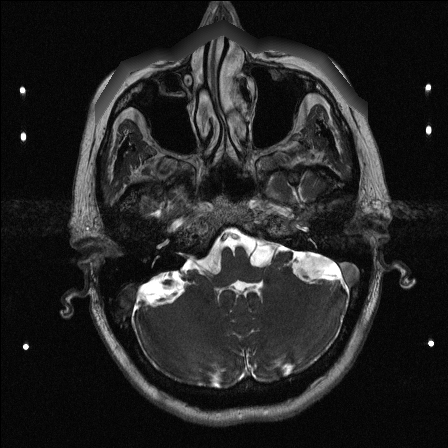
Axial MRI of the head at 1.5 T in a 65-year-old female patient, acquired for Gamma Knife radiosurgery planning. The patient's right is on the left of the image.
High-resolution T2-weighted (CISS) image, slice 16/80 from the bottom; slice spacing 1.5 mm.
Findings:
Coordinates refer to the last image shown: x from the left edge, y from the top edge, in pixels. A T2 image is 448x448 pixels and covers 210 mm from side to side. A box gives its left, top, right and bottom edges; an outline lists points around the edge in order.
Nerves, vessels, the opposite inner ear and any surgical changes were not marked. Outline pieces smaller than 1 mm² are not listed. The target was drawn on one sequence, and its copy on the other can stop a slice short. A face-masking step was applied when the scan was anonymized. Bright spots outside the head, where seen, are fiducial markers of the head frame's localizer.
The tumor's outline lies higher up; there is none on this slice.
Cochlea on the right, box {"left": 159, "top": 239, "right": 169, "bottom": 247}.
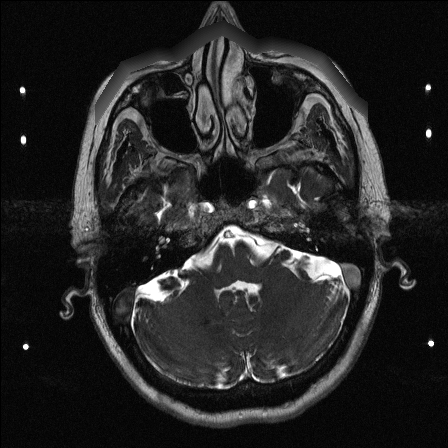
Slice 17 of 80, high-resolution T2-weighted (CISS).
Cochlea on the right, 2 parts, box {"left": 159, "top": 236, "right": 165, "bottom": 243}; box {"left": 166, "top": 238, "right": 170, "bottom": 243}.
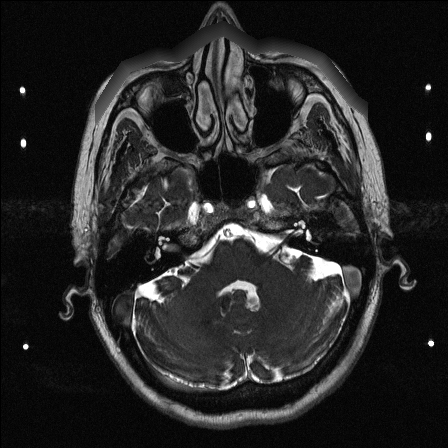
Slice 18 of 80, high-resolution T2-weighted (CISS).
There is a right-sided vestibular schwannoma (acoustic neuroma), box {"left": 167, "top": 245, "right": 177, "bottom": 251}. Longest in-plane diameter 5.3 mm, perpendicular width 3.6 mm.
Cochlea on the right, box {"left": 158, "top": 236, "right": 170, "bottom": 246}.
Summary:
These levels pass through the lower part of the tumor, which is 6 mm tall in all.
The shortest distance from the tumor to the cochlea, over all slices, is 1.5 mm.